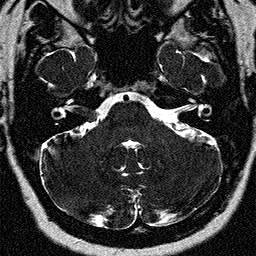
Routine clinical MRI of the inner ear region (axial, 1 T), female patient; right side of the patient on the left.
T2-weighted image, slice 15/30 from the bottom; slice spacing 0.7 mm.
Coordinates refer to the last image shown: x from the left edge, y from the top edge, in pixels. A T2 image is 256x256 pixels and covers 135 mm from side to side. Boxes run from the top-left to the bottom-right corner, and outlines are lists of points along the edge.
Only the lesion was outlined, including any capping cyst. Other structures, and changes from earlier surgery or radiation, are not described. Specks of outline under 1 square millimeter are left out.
Vestibular schwannoma on the right, box {"x1": 74, "y1": 107, "x2": 96, "y2": 122}. It measures 13 x 6.8 mm on this slice (longest diameter and the width at right angles to it). It is darker than the cerebrospinal fluid.
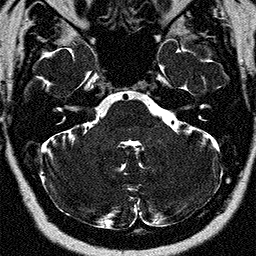
1.4 mm higher: slice 17/30.
Schwannoma, box {"x1": 78, "y1": 107, "x2": 96, "y2": 122}. It measures 10 x 8.2 mm on this slice (longest diameter and the width at right angles to it).
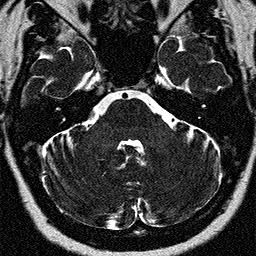
1.4 mm higher: slice 19/30.
Schwannoma, box {"x1": 90, "y1": 109, "x2": 96, "y2": 119}. It measures 5.6 x 3.2 mm on this slice (longest diameter and the width at right angles to it). The tumor's outline ends on this slice.
The tumor is at its widest on slice 15: 13 x 6.8 mm. Over all slices it is 6.3 mm tall, with a volume of 0.25 cm³.